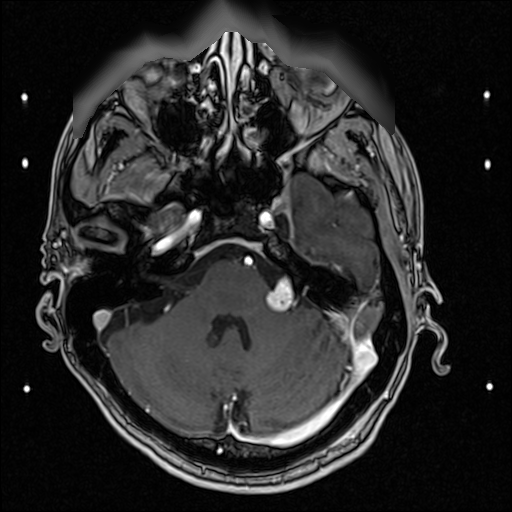
Axial MRI of the head at 3 T in a 56-year-old male patient, acquired for Gamma Knife radiosurgery planning. The patient's right is on the left of the image.
Contrast-enhanced T1-weighted image, slice 33/120 from the bottom; slice spacing 1.5 mm.
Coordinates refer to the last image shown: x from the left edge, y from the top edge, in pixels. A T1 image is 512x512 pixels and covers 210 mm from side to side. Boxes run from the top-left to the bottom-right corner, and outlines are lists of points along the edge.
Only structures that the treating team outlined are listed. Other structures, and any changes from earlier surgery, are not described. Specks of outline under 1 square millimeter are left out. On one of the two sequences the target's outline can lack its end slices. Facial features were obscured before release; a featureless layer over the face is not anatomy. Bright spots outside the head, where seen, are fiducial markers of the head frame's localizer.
Vestibular schwannoma on the left, box {"x1": 266, "y1": 277, "x2": 293, "y2": 311}. On this slice it is 14 mm along its longest axis and 11 mm across. It enhances and is brighter than brain.
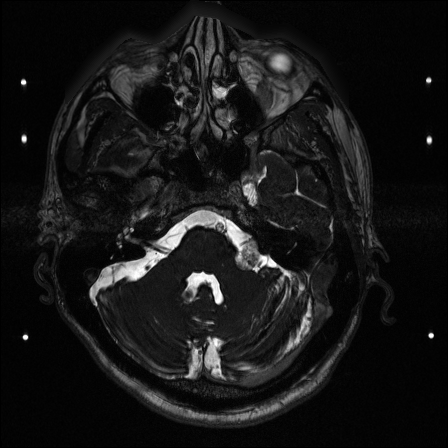
The matching thin-slice T2-weighted CISS slice (26 of 70).
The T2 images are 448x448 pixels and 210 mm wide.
The tumor on this image: box {"x1": 235, "y1": 239, "x2": 259, "y2": 270}. On this slice it is 15 mm along its longest axis and 11 mm across. Compared with the bright fluid it appears gray.
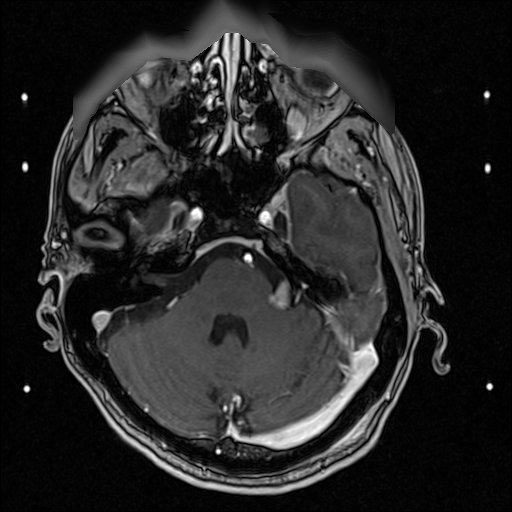
Contrast-enhanced T1-weighted, one slice higher (34/120).
The tumor on this image: box {"x1": 269, "y1": 282, "x2": 288, "y2": 309}. On this slice it is 11 mm along its longest axis and 7.9 mm across. The tumor's outline ends on this slice.
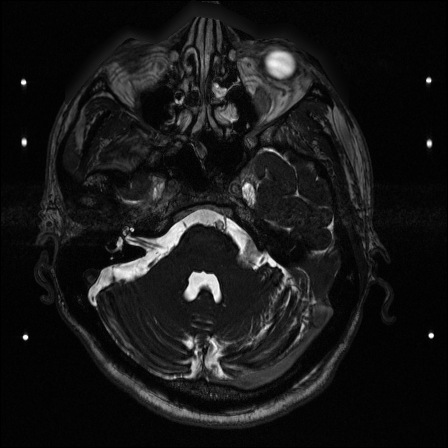
The matching thin-slice T2-weighted CISS slice (27 of 70).
The tumor on this image: box {"x1": 237, "y1": 243, "x2": 255, "y2": 268}. On this slice it is 12 mm along its longest axis and 8.6 mm across. Its signal is lower than that of CSF on this sequence.
These levels pass through the upper part of the tumor, which is 14 mm tall in all.